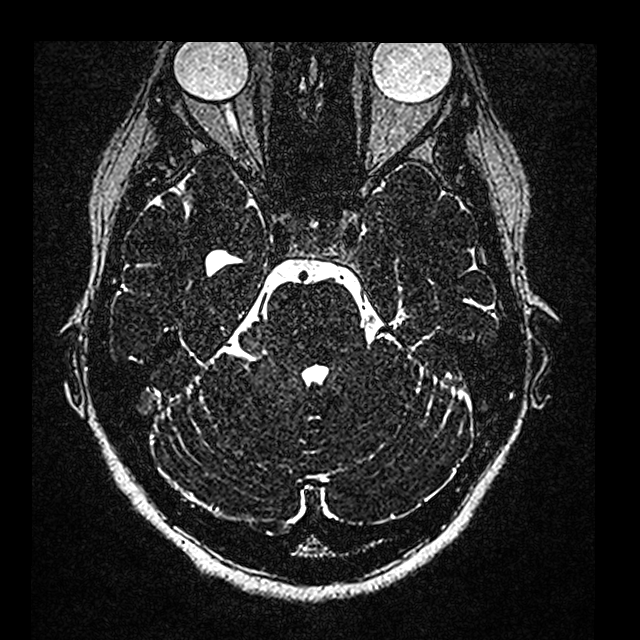
Routine clinical MRI of the inner ear region (axial, 1.5 T), female patient; right side of the patient on the left. The slices are somewhat oblique; heights and depths follow the stack.
Heavily T2-weighted, slice 54 of 72 (counted upward, 0.6 mm apart).
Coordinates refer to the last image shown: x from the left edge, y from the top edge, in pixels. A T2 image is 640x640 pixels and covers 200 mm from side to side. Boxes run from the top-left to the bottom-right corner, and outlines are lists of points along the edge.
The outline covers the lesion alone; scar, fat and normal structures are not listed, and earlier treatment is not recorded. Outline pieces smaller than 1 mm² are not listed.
There is a right-sided vestibular schwannoma, outline (254, 324), (248, 330), (240, 332), (238, 342), (240, 343), (241, 347), (246, 352), (249, 352), (253, 355), (258, 355), (262, 350), (263, 334), (262, 334), (262, 330), (260, 328), (260, 325). On this slice it is 9.8 mm along its longest axis and 7.9 mm across. Its signal is lower than that of CSF on this sequence.
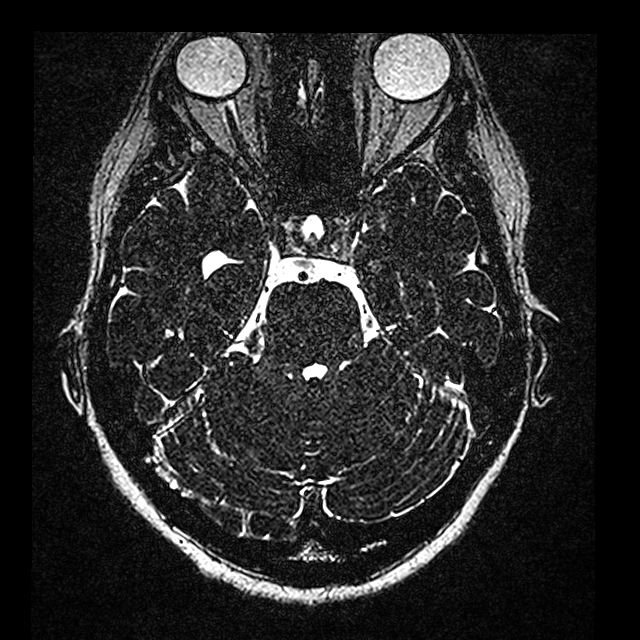
Slice 56 of 72.
Tumor: box [246, 331, 258, 352]. On this slice it is 6.9 mm along its longest axis and 4.4 mm across. This is the highest slice with a tumor outline.
These levels pass through the upper part of a right vestibular schwannoma that spans 17 mm from bottom to top.